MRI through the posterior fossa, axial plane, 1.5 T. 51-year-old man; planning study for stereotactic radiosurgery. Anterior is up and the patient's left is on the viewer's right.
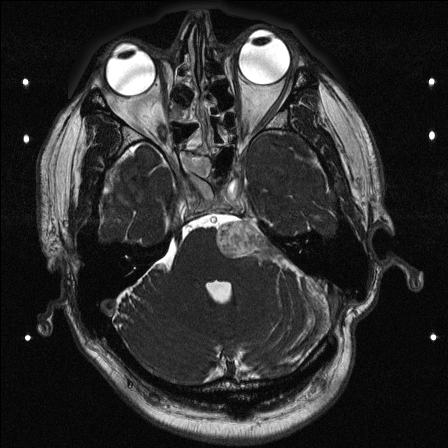
Slice 22 of 80, thin-slice T2-weighted CISS (1.5 mm spacing, numbered from below).
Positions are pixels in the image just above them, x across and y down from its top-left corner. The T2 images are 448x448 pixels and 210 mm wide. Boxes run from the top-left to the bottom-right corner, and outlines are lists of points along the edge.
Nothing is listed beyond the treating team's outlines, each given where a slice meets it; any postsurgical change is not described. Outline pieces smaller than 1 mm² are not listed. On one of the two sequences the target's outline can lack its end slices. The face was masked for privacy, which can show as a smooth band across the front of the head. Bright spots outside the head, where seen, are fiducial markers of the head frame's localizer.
There is a left-sided vestibular schwannoma, outline (272, 256), (270, 258), (264, 259), (254, 253), (248, 253), (232, 258), (228, 257), (218, 245), (217, 231), (223, 225), (229, 222), (248, 223), (270, 245). On this slice it is 28 mm along its longest axis and 19 mm across. Compared with the bright fluid it appears gray.
This level passes through the middle part of the tumor, which is 26 mm tall in all.